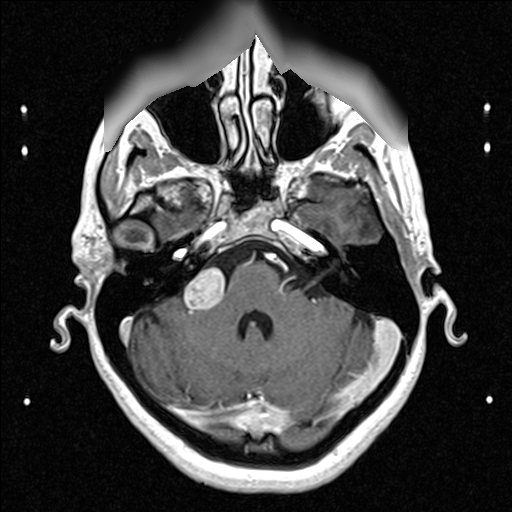
53-year-old female patient. Axial 1.5 T MRI through the skull base and posterior fossa, done to plan Gamma Knife treatment; right side of the patient on the left.
T1-weighted with contrast, slice 36 of 120 (counted upward, 1.5 mm apart).
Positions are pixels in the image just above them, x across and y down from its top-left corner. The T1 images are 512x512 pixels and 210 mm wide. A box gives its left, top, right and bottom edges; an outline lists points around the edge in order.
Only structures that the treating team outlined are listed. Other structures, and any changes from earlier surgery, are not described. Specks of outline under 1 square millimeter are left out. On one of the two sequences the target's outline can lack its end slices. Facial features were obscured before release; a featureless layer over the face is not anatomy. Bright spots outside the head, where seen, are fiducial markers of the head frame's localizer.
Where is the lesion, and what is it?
On the patient's right side there is an acoustic neuroma (vestibular schwannoma): outline [190, 310], [184, 300], [187, 286], [202, 271], [212, 268], [219, 269], [224, 277], [225, 282], [224, 296], [222, 300], [207, 311]. On this slice it is 20 mm along its longest axis and 15 mm across. Enhancement is strong and mostly uniform.
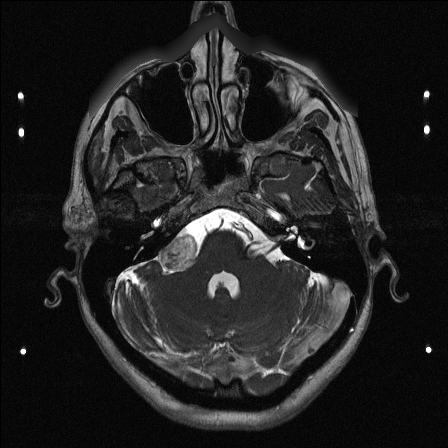
Nearly the same level, high-resolution T2-weighted (CISS), slice 16/80.
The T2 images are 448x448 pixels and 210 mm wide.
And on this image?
The tumor on this image: outline [192, 236], [196, 242], [197, 247], [196, 259], [194, 263], [181, 272], [166, 271], [161, 263], [163, 251], [177, 237], [186, 234]. On this slice it is 20 mm along its longest axis and 15 mm across. Its signal is lower than that of CSF on this sequence.
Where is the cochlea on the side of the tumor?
The right cochlea: box left=145, top=231, right=154, bottom=237.
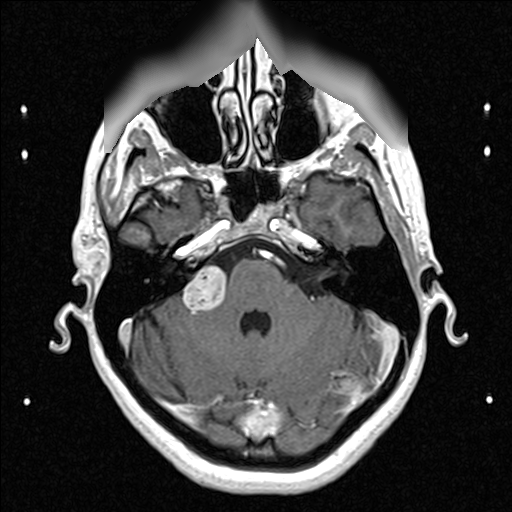
Next slice up, T1-weighted with contrast (37 of 120).
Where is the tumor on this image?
The tumor on this image: outline [182, 299], [185, 287], [195, 274], [204, 267], [217, 266], [226, 275], [225, 299], [220, 305], [212, 310], [191, 310], [185, 305]. On this slice it is 21 mm along its longest axis and 16 mm across. It is bright after contrast.
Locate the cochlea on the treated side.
The right cochlea: box left=172, top=262, right=177, bottom=268.
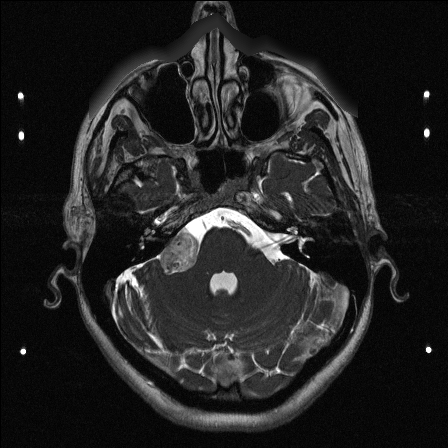
Nearly the same level, high-resolution T2-weighted (CISS), slice 17/80.
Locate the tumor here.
The tumor on this image: outline [196, 239], [198, 245], [196, 262], [193, 267], [182, 273], [167, 272], [163, 268], [160, 262], [161, 253], [170, 240], [184, 233], [191, 234]. On this slice it is 21 mm along its longest axis and 16 mm across. It is darker than the cerebrospinal fluid.
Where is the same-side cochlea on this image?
The right cochlea: 2 parts, box left=145, top=228, right=151, bottom=235; box left=151, top=230, right=155, bottom=234.
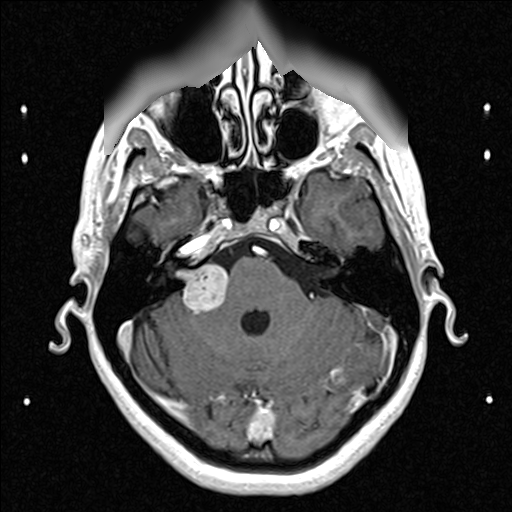
Next slice up, T1-weighted with contrast (38 of 120).
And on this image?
The tumor on this image: outline [177, 272], [183, 270], [193, 271], [208, 264], [222, 267], [228, 277], [224, 302], [218, 307], [207, 312], [189, 309], [183, 299], [187, 284], [185, 280], [177, 276]. On this slice it is 23 mm along its longest axis and 22 mm across.
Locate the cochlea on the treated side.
The right cochlea: 2 parts, box left=164, top=259, right=172, bottom=269; box left=173, top=262, right=177, bottom=266.
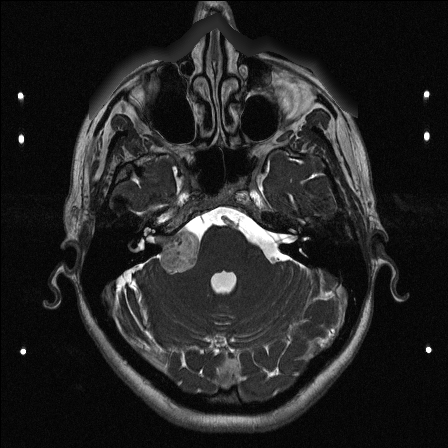
Nearly the same level, high-resolution T2-weighted (CISS), slice 18/80.
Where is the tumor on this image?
The tumor on this image: outline [196, 264], [190, 270], [181, 273], [165, 270], [160, 262], [163, 248], [162, 245], [155, 242], [154, 239], [160, 236], [169, 237], [182, 231], [194, 234], [200, 243]. On this slice it is 23 mm along its longest axis and 21 mm across. Its signal is lower than that of CSF on this sequence.
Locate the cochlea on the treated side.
The right cochlea: box left=144, top=227, right=155, bottom=236.
These levels pass through the middle part of a right acoustic neuroma (vestibular schwannoma) that spans 18 mm from bottom to top.
At their closest over all slices, the outlines of the tumor and the cochlea are 2.1 mm apart.